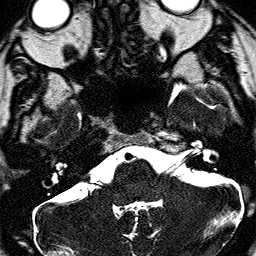
Routine MRI of the internal auditory meatuses and cerebellopontine angles, axial plane, 1.5 T, male patient. The patient's left is on the viewer's right.
High-resolution T2-weighted (DRIVE) image, slice 12/25 from the bottom; slice spacing 0.7 mm.
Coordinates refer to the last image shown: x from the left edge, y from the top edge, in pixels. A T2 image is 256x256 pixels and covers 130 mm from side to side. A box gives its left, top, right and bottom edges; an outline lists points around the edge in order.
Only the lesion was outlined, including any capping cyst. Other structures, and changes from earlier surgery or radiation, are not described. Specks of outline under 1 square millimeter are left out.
Right vestibular schwannoma: outline (68, 171), (68, 175), (70, 177), (78, 177), (78, 178), (81, 178), (81, 181), (83, 183), (89, 183), (89, 174), (82, 175), (81, 173), (79, 173), (78, 167), (73, 167), (72, 169), (70, 169), (70, 171). Longest in-plane diameter 12 mm, perpendicular width 6.3 mm. Compared with the bright fluid it appears gray.
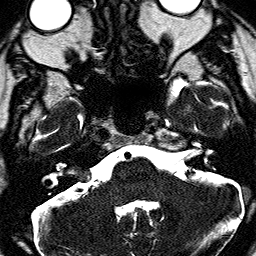
Slice 14 of 25.
Tumor: outline (63, 169), (64, 176), (66, 176), (67, 178), (73, 178), (81, 183), (89, 182), (92, 178), (92, 173), (90, 170), (81, 169), (79, 166), (67, 166), (67, 167), (64, 167), (64, 169). Longest in-plane diameter 15 mm, perpendicular width 7.9 mm.
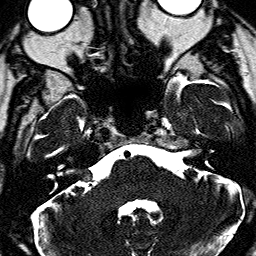
Slice 16 of 25.
Tumor: outline (65, 170), (65, 174), (71, 175), (71, 176), (77, 176), (77, 178), (79, 178), (81, 181), (83, 181), (83, 183), (91, 183), (92, 182), (93, 174), (92, 174), (92, 171), (89, 169), (67, 169), (67, 170). Longest in-plane diameter 15 mm, perpendicular width 7.7 mm.
Largest axial size 15 x 7.9 mm, craniocaudal extent 7 mm, volume 0.31 cm³ (from the T2 outlines on all slices).